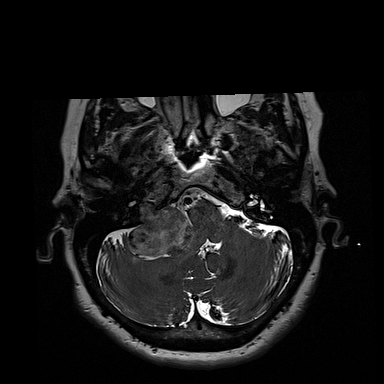
Axial 3 T MRI through the temporal bones and posterior fossa of a woman; standard radiological display.
High-resolution T2-weighted (SPACE) image, slice 35/88 from the bottom; slice spacing 0.5 mm.
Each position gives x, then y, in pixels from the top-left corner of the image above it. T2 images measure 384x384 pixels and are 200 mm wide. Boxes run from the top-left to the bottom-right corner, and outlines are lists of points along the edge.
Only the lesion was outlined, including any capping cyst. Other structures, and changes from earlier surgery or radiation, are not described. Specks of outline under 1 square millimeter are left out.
Right acoustic neuroma (vestibular schwannoma): outline (140, 206), (140, 221), (144, 222), (144, 225), (128, 232), (128, 246), (132, 251), (141, 255), (169, 254), (176, 256), (188, 248), (192, 238), (192, 227), (182, 212), (173, 207), (155, 209), (149, 203). On this slice it is 35 mm along its longest axis and 31 mm across. Its signal is lower than that of CSF on this sequence.
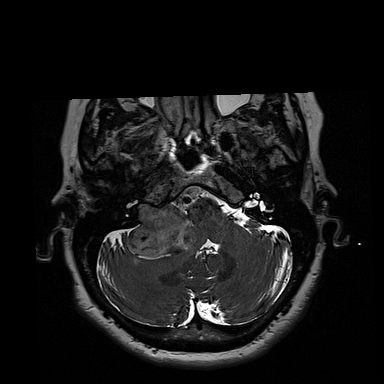
1 mm higher: slice 37/88.
Schwannoma, outline (128, 247), (134, 255), (142, 258), (180, 255), (194, 242), (195, 231), (191, 220), (176, 206), (165, 205), (162, 208), (154, 208), (142, 204), (138, 208), (142, 226), (130, 234). On this slice it is 36 mm along its longest axis and 30 mm across. It is darker than the cerebrospinal fluid.
These levels pass through the middle part of the tumor, which is 34 mm tall in all.